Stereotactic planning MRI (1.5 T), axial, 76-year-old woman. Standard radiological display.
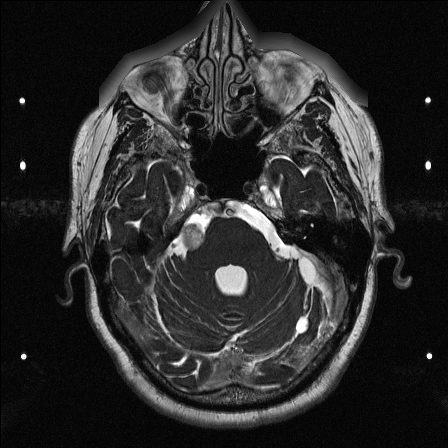
CISS, slice 31 of 80 (counted upward, 1.5 mm apart).
FINDINGS:
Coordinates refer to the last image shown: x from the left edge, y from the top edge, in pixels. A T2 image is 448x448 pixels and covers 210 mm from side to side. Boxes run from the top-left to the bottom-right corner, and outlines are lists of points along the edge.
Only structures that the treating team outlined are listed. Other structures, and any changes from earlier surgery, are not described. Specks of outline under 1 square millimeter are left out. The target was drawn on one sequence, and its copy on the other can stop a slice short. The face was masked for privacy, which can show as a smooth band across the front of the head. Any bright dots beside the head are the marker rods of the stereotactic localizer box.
Vestibular schwannoma on the right, outline [198, 226], [204, 234], [203, 240], [197, 248], [193, 250], [189, 249], [185, 245], [182, 238], [185, 228], [189, 223]. On this slice it is 12 mm along its longest axis and 10 mm across. Compared with the bright fluid it appears gray.
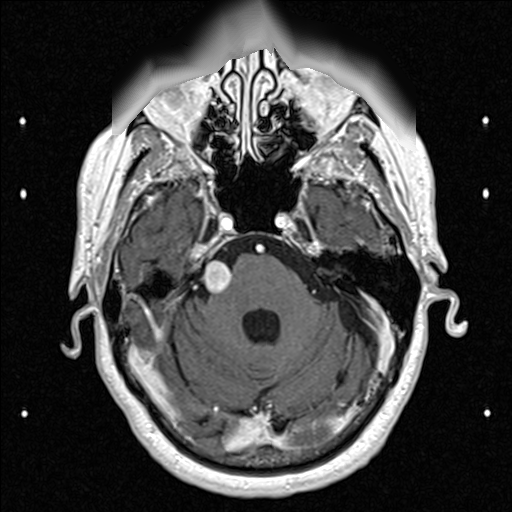
Contrast-enhanced T1-weighted image at about the same level (slice 41 of 120).
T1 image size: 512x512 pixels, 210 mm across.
The tumor on this image: outline [224, 264], [231, 273], [231, 279], [228, 286], [222, 291], [218, 293], [212, 292], [207, 287], [204, 279], [206, 267], [209, 264], [213, 261]. On this slice it is 13 mm along its longest axis and 11 mm across. Enhancement is strong and mostly uniform.
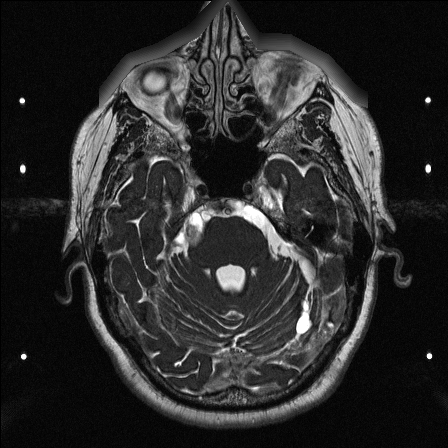
Slice 32 of 80, CISS.
The tumor on this image: outline [195, 244], [189, 244], [187, 241], [186, 231], [190, 225], [194, 227], [201, 234], [200, 240]. On this slice it is 9.2 mm along its longest axis and 7 mm across.
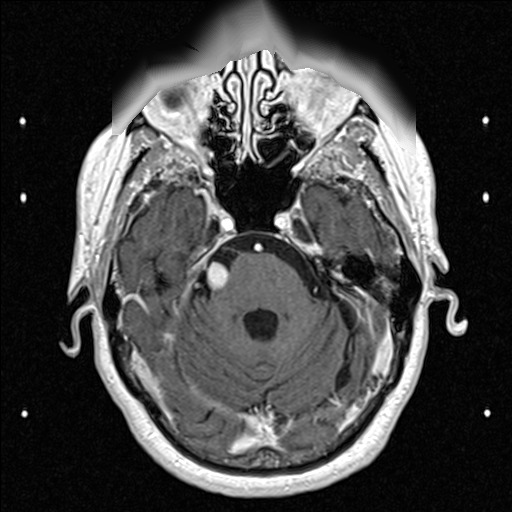
Contrast-enhanced T1-weighted image at about the same level (slice 42 of 120).
The tumor on this image: outline [216, 289], [213, 288], [209, 283], [208, 279], [208, 269], [213, 262], [223, 266], [229, 274], [228, 280], [223, 287]. On this slice it is 11 mm along its longest axis and 8.7 mm across. Enhancement is strong and mostly uniform.
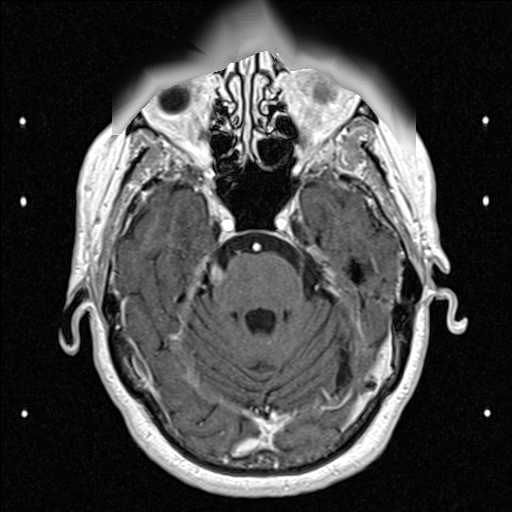
Slice 43 of 120, contrast-enhanced T1-weighted.
The tumor on this image: box left=212, top=266, right=223, bottom=282. On this slice it is 6.7 mm along its longest axis and 4.3 mm across. The lesion enhances. This is the highest slice with a tumor outline.
IMPRESSION:
These levels pass through the upper part of a right vestibular schwannoma that spans 16 mm from bottom to top.